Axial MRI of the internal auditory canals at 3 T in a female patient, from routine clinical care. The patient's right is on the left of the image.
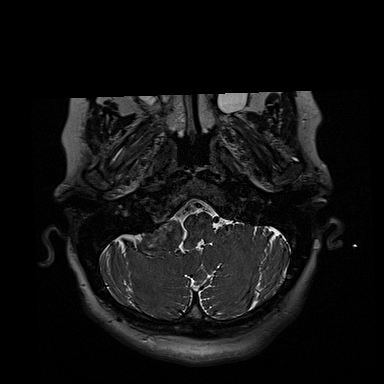
Heavily T2-weighted, slice 19 of 88 (counted upward, 0.5 mm apart).
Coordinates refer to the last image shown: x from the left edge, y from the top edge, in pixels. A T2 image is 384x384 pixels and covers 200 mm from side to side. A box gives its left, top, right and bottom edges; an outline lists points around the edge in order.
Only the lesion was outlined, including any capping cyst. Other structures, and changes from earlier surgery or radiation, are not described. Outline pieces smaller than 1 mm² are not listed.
There is a right-sided acoustic neuroma (vestibular schwannoma), box left=136, top=220, right=183, bottom=250. On this slice it is 26 mm along its longest axis and 16 mm across. Compared with the bright fluid it appears gray.
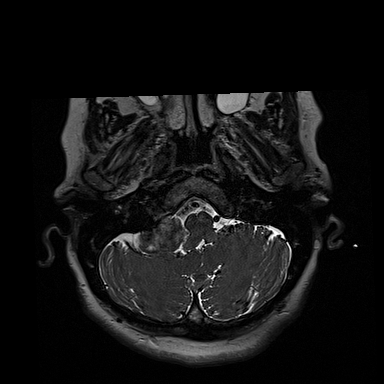
Slice 21 of 88, 1 mm higher.
Tumor: box left=132, top=217, right=186, bottom=254. On this slice it is 29 mm along its longest axis and 18 mm across.
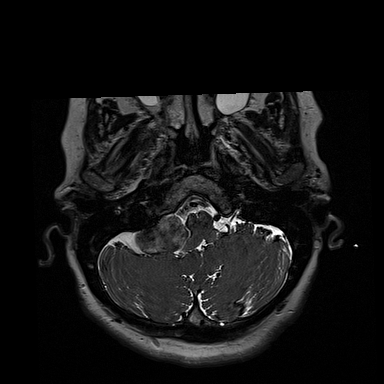
Slice 23 of 88, 1 mm higher.
Tumor: box left=136, top=216, right=188, bottom=253. On this slice it is 28 mm along its longest axis and 19 mm across.
These levels pass through the lower part of a right acoustic neuroma (vestibular schwannoma) that spans 34 mm from bottom to top.